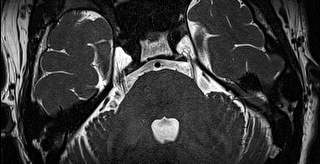
Axial 3 T MRI through the temporal bones and posterior fossa of a male patient; standard radiological display.
T2-weighted 3D SPACE image, slice 58/80 from the bottom; slice spacing 0.5 mm.
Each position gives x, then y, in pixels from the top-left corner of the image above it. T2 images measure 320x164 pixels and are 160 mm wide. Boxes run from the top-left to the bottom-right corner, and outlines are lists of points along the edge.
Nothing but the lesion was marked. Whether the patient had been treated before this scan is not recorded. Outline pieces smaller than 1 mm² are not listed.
On the patient's right side there is a vestibular schwannoma (acoustic neuroma): box x1=110, y1=102, x2=116, y2=107. Longest in-plane diameter 3.5 mm, perpendicular width 3.4 mm.
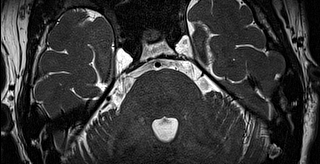
Slice 60 of 80, 1 mm higher.
Tumor: box x1=111, y1=102, x2=116, y2=108. Longest in-plane diameter 3.1 mm, perpendicular width 2.5 mm. The tumor's outline ends on this slice.
These levels pass through the upper part of a right vestibular schwannoma (acoustic neuroma) that spans 12 mm from bottom to top.